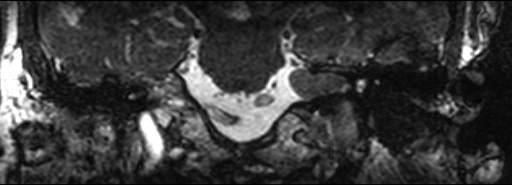
Routine clinical MRI of the inner ear region (coronal, 1.5 T), woman; right side of the patient on the left. The plane is angled, so extents across slices are measured along the stack. These are multiplanar reformats.
T2-weighted, slice 16 of 38 (counted from the front, 0.8 mm apart).
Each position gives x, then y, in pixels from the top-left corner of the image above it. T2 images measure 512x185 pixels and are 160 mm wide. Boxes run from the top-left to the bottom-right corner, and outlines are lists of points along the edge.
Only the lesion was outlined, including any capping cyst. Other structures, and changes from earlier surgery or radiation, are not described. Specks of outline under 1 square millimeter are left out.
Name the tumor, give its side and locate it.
There is a left-sided vestibular schwannoma, box left=289, top=69, right=349, bottom=100. On this slice it is 19 mm along its longest axis and 9.7 mm across. It is darker than the cerebrospinal fluid.
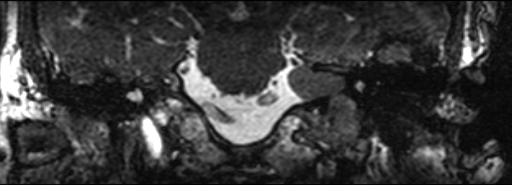
Slice 17 of 38, 0.8 mm further back.
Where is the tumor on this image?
Tumor: box left=288, top=65, right=347, bottom=101. On this slice it is 19 mm along its longest axis and 11 mm across. Compared with the bright fluid it appears gray.
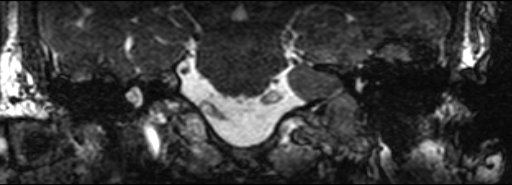
Slice 18 of 38, 0.8 mm further back.
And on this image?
Tumor: box left=287, top=65, right=345, bottom=101. On this slice it is 18 mm along its longest axis and 11 mm across.
The tumor is at its largest in this plane on slice 16: 19 x 9.7 mm. Over all slices it spans 16 mm from front to back, with a volume of 1.3 cm³.